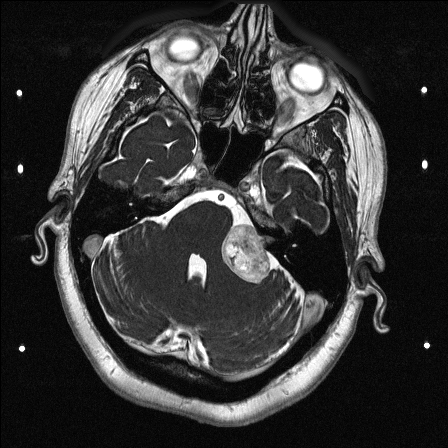
56-year-old woman. Axial 1.5 T MRI through the skull base and posterior fossa, done to plan Gamma Knife treatment; right side of the patient on the left.
Heavily T2-weighted 3D CISS image, slice 42/80 from the bottom; slice spacing 1.5 mm.
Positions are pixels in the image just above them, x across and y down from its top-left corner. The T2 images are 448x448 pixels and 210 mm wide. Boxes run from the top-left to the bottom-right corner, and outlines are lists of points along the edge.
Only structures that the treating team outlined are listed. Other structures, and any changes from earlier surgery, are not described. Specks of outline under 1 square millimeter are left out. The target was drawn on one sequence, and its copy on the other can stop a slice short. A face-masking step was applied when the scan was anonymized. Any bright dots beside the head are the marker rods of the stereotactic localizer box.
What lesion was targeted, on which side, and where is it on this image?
Acoustic neuroma (vestibular schwannoma) on the left, box (x1=221 y1=225 x2=270 y2=282). Longest in-plane diameter 28 mm, perpendicular width 23 mm.
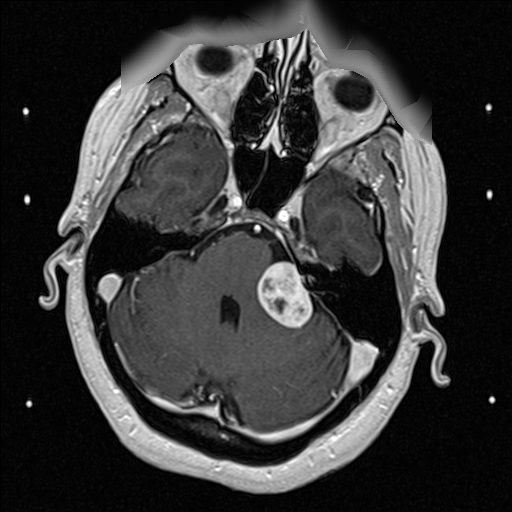
Contrast-enhanced T1-weighted image at about the same level (slice 39 of 120).
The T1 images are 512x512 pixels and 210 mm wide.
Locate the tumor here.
Schwannoma, box (x1=257 y1=262 x2=312 y2=327). Longest in-plane diameter 28 mm, perpendicular width 20 mm. It enhances and is brighter than brain.
This level passes through the middle part of a left acoustic neuroma (vestibular schwannoma) that spans 24 mm from bottom to top.